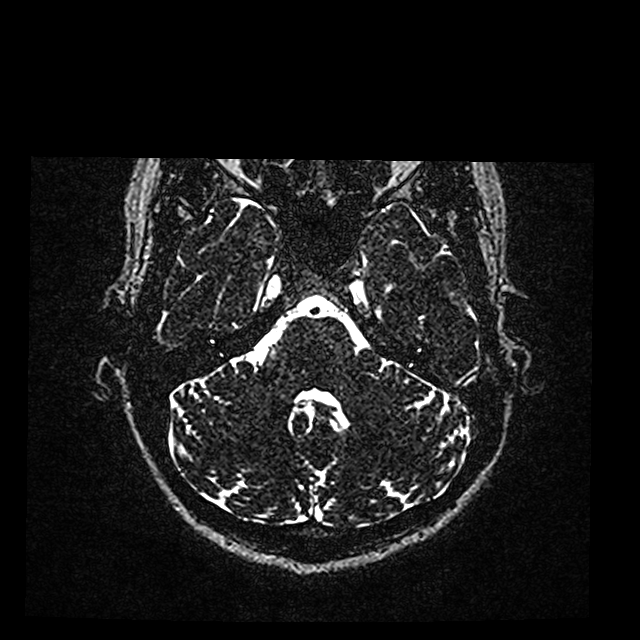
Axial 1.5 T MRI through the temporal bones and posterior fossa of a woman; standard radiological display.
Slice 46 of 72, heavily T2-weighted (0.6 mm spacing, numbered from below).
FINDINGS:
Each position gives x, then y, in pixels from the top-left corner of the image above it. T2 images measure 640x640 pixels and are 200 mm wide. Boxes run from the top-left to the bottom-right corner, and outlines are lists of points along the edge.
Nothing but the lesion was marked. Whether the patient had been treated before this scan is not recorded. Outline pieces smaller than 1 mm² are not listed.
There is a left-sided vestibular schwannoma (acoustic neuroma), outline (361, 350), (357, 356), (357, 359), (356, 359), (357, 367), (359, 368), (359, 370), (364, 371), (364, 372), (375, 372), (381, 365), (381, 356), (374, 353), (370, 349). It measures 8.2 x 8 mm on this slice (longest diameter and the width at right angles to it). Its signal is lower than that of CSF on this sequence.
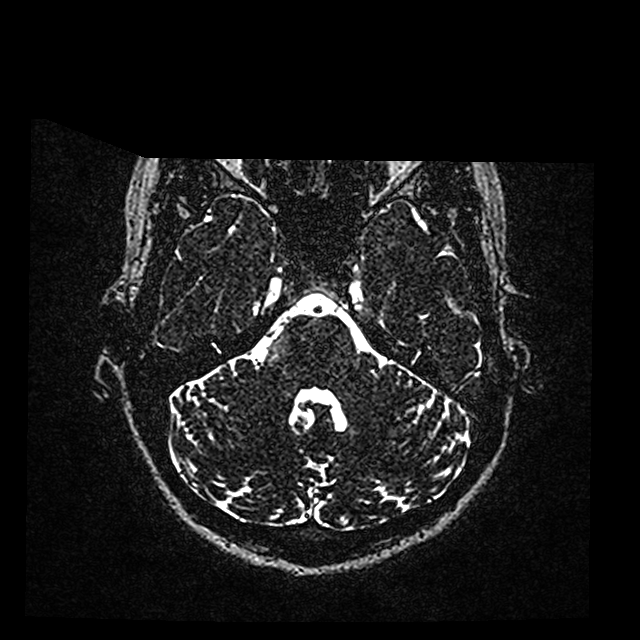
Slice 48 of 72.
Tumor: box [359, 353, 377, 371]. It measures 6.6 x 5.9 mm on this slice (longest diameter and the width at right angles to it).
IMPRESSION:
These levels pass through the upper part of the tumor, which is 9 mm tall in all.